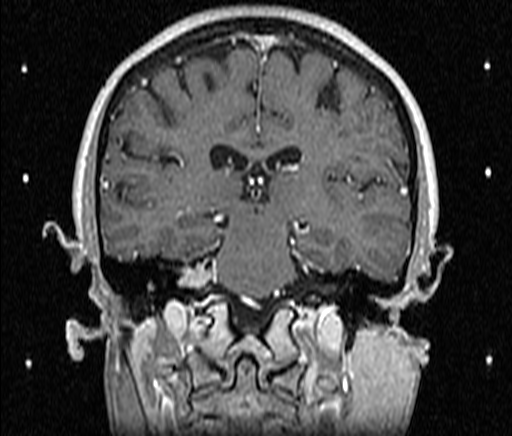
Stereotactic planning MRI (1.5 T), 59-year-old female patient, reformatted in the coronal plane from axial slices. Superior is up; the patient's left is on the viewer's right.
Coronal view 1/3 (anterior first), contrast-enhanced T1-weighted.
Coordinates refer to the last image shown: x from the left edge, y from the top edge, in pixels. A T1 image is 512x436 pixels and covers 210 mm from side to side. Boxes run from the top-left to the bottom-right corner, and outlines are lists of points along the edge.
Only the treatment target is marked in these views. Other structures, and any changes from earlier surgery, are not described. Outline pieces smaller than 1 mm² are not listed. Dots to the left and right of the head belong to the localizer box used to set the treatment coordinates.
On the patient's right side there is a vestibular schwannoma: box [178, 264, 212, 288]. Transverse 14 mm, craniocaudal 9.8 mm in this plane. It is bright after contrast.
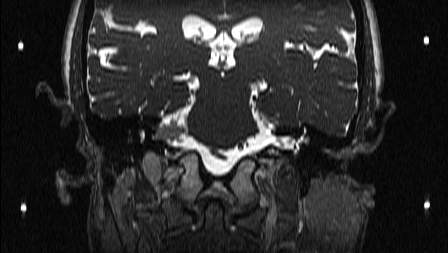
CISS, same coronal plane.
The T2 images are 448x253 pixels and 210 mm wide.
The tumor on this image: box [155, 121, 184, 141]. Transverse 14 mm, craniocaudal 9.4 mm in this plane. Compared with the bright fluid it appears gray.
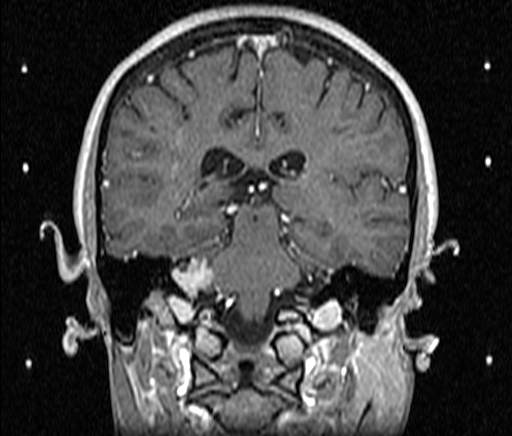
Coronal view 2/3 (anterior first), contrast-enhanced T1-weighted.
The tumor on this image: box [172, 256, 214, 298]. Transverse 17 mm, craniocaudal 17 mm in this plane.
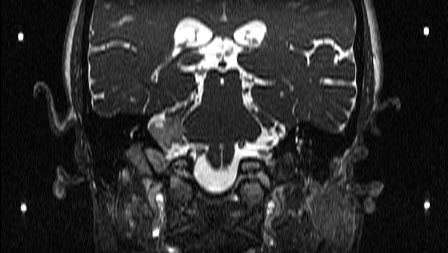
CISS, same coronal plane.
The tumor on this image: box [149, 114, 186, 150]. Transverse 17 mm, craniocaudal 17 mm in this plane. Compared with the bright fluid it appears gray.
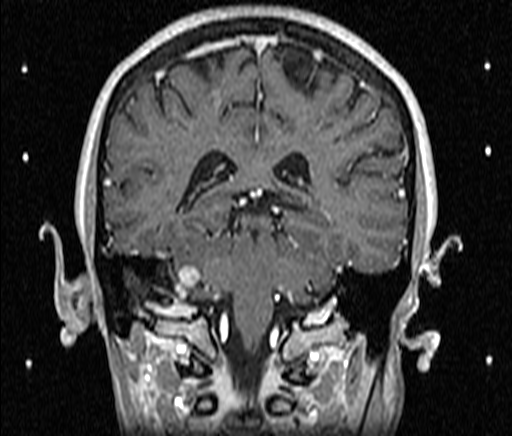
Coronal view 3/3 (anterior first), contrast-enhanced T1-weighted.
The tumor on this image: box [175, 265, 202, 298]. Transverse 11 mm, craniocaudal 14 mm in this plane. It is bright after contrast.
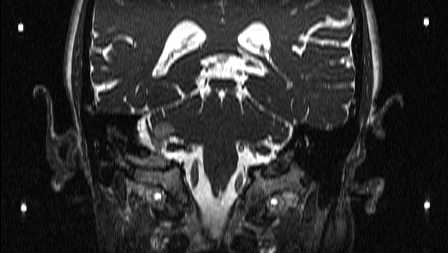
CISS, same coronal plane.
The tumor on this image: box [152, 122, 176, 151]. Transverse 11 mm, craniocaudal 14 mm in this plane.
Overall extent on T1: 19 mm transverse, 18 mm anteroposterior, 18 mm craniocaudal. Volume 1.8 cm³.